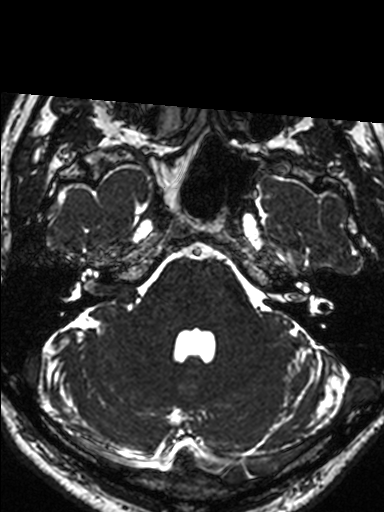
Axial 1.5 T MRI through the temporal bones and posterior fossa of a male patient; standard radiological display.
Slice 40 of 72, thin-slice T2-weighted CISS (0.7 mm spacing, numbered from below).
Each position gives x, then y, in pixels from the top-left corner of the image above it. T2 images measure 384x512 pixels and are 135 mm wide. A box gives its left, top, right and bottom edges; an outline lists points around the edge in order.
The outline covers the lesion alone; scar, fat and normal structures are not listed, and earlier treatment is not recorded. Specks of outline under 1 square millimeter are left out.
On the patient's right side there is a vestibular schwannoma: outline [95, 286], [96, 292], [99, 294], [99, 296], [102, 297], [114, 297], [118, 301], [125, 304], [131, 304], [135, 300], [137, 300], [136, 290], [129, 286], [123, 286], [123, 285], [114, 287], [107, 287], [103, 285]. Longest in-plane diameter 16 mm, perpendicular width 6.6 mm. Compared with the bright fluid it appears gray.
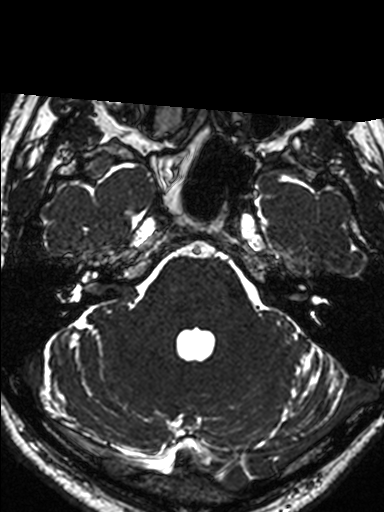
Slice 42 of 72.
The tumor on this image: outline [96, 287], [96, 293], [99, 295], [115, 294], [121, 300], [125, 300], [125, 301], [134, 300], [138, 297], [138, 291], [132, 287], [125, 287], [125, 286], [118, 285], [118, 284], [102, 284], [99, 287]. Longest in-plane diameter 15 mm, perpendicular width 5.3 mm. Compared with the bright fluid it appears gray.
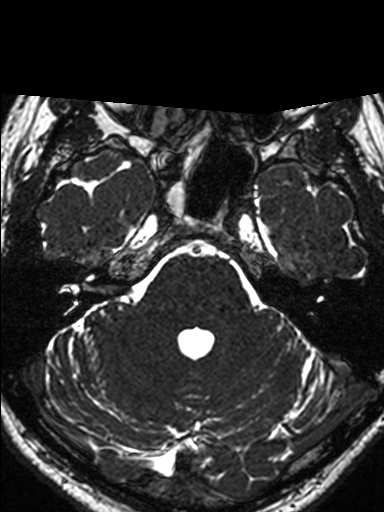
Slice 44 of 72.
The tumor on this image: outline [97, 288], [97, 291], [99, 291], [102, 295], [113, 295], [113, 296], [124, 295], [126, 293], [129, 293], [129, 291], [131, 290], [131, 287], [126, 287], [126, 286], [111, 286], [111, 287]. Longest in-plane diameter 12 mm, perpendicular width 3.9 mm. It is darker than the cerebrospinal fluid.
These levels pass through the upper part of a right vestibular schwannoma that spans 7 mm from bottom to top.